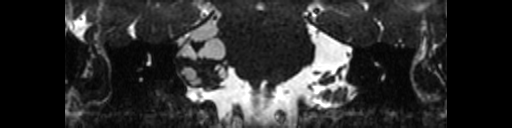
Routine clinical MRI of the inner ear region (coronal, 1.5 T), man; right side of the patient on the left. The slices were reformatted from a 3D acquisition.
Thin-slice T2-weighted CISS, slice 41 of 75 (counted from the front, 0.4 mm apart).
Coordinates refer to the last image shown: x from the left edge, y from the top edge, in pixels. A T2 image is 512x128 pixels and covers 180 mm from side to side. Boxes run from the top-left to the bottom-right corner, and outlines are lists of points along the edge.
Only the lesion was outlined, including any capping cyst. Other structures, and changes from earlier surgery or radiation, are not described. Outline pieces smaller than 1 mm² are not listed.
On the patient's right side there is a vestibular schwannoma: outline (x=205, y=23), (x=191, y=32), (x=176, y=52), (x=176, y=59), (x=168, y=63), (x=175, y=67), (x=178, y=77), (x=190, y=88), (x=212, y=91), (x=217, y=90), (x=228, y=77), (x=228, y=48), (x=215, y=26). Longest in-plane diameter 24 mm, perpendicular width 22 mm. Compared with the bright fluid it appears gray.
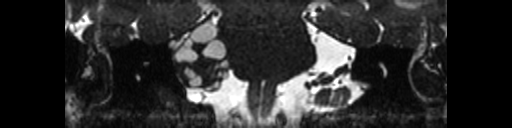
1.2 mm further back: slice 44/75.
Tumor: outline (x=203, y=23), (x=193, y=29), (x=172, y=54), (x=169, y=64), (x=173, y=66), (x=172, y=72), (x=182, y=84), (x=189, y=88), (x=203, y=88), (x=206, y=92), (x=214, y=92), (x=222, y=87), (x=222, y=82), (x=228, y=77), (x=227, y=46), (x=219, y=37), (x=216, y=26), (x=212, y=23). Longest in-plane diameter 24 mm, perpendicular width 21 mm. Its signal is lower than that of CSF on this sequence.
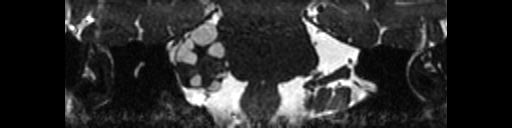
1.2 mm further back: slice 47/75.
Tumor: outline (x=204, y=23), (x=193, y=29), (x=172, y=53), (x=169, y=61), (x=170, y=72), (x=187, y=87), (x=204, y=88), (x=206, y=92), (x=215, y=92), (x=222, y=87), (x=222, y=82), (x=227, y=77), (x=229, y=63), (x=226, y=62), (x=226, y=46), (x=219, y=38), (x=217, y=29), (x=211, y=23). Longest in-plane diameter 24 mm, perpendicular width 21 mm.
These levels pass through the middle part of the tumor, which measures 24 mm from front to back in all.